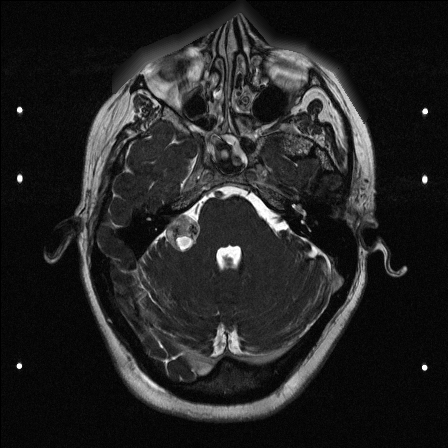
MRI through the posterior fossa, axial plane, 1.5 T. 59-year-old woman; planning study for stereotactic radiosurgery. Anterior is up and the patient's left is on the viewer's right.
Heavily T2-weighted 3D CISS, slice 35 of 80 (counted upward, 1.5 mm apart).
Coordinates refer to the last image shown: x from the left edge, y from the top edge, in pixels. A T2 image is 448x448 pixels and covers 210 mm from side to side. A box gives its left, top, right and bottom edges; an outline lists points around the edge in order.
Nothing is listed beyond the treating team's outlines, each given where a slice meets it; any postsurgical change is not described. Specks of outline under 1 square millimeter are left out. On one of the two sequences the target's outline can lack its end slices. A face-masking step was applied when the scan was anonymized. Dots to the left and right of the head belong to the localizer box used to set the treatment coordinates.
On the patient's right side there is a vestibular schwannoma: box [166, 215, 201, 252]. Longest in-plane diameter 18 mm, perpendicular width 17 mm.
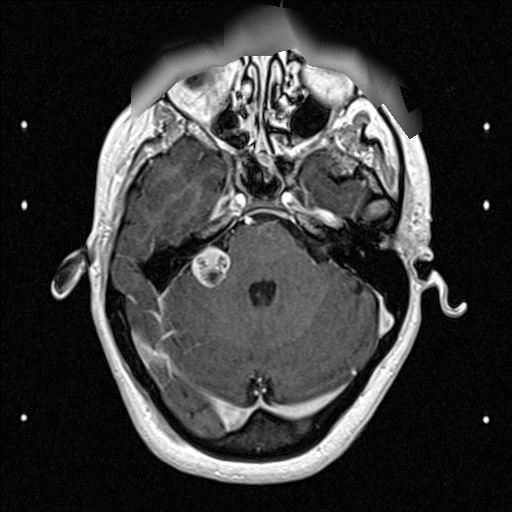
The matching T1-weighted with contrast slice (44 of 120).
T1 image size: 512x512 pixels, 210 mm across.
Tumor: box [191, 246, 231, 288]. Longest in-plane diameter 18 mm, perpendicular width 16 mm. Enhancement is heterogeneous, with some poorly enhancing parts.
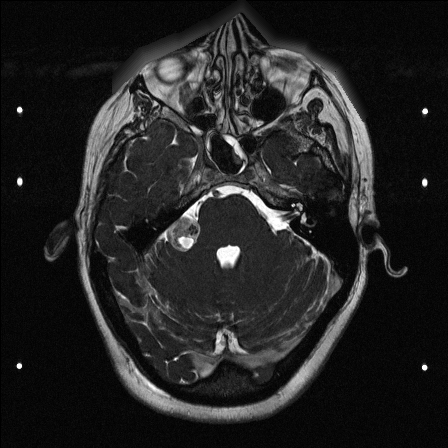
Slice 36 of 80, heavily T2-weighted 3D CISS.
Tumor: box [167, 218, 201, 252]. Longest in-plane diameter 16 mm, perpendicular width 16 mm.
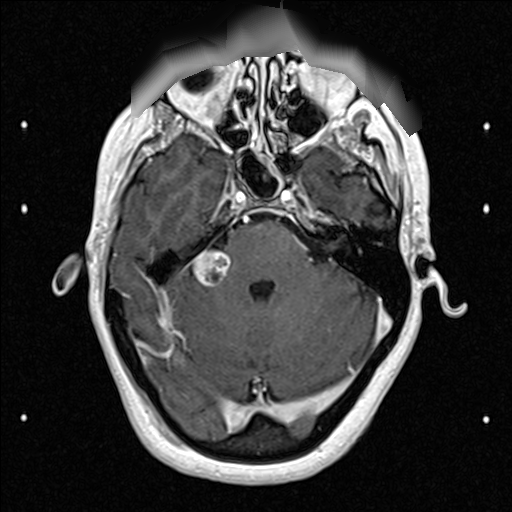
The matching T1-weighted with contrast slice (45 of 120).
Tumor: box [193, 250, 231, 287]. Longest in-plane diameter 16 mm, perpendicular width 14 mm.
These levels pass through the middle part of the tumor, which is 16 mm tall in all.